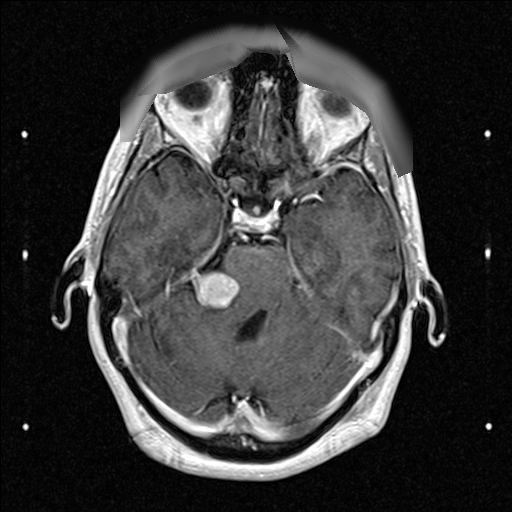
Axial MRI of the head at 1.5 T in a 48-year-old female patient, acquired for Gamma Knife radiosurgery planning. The patient's right is on the left of the image.
Contrast-enhanced T1-weighted image, slice 45/120 from the bottom; slice spacing 1.5 mm.
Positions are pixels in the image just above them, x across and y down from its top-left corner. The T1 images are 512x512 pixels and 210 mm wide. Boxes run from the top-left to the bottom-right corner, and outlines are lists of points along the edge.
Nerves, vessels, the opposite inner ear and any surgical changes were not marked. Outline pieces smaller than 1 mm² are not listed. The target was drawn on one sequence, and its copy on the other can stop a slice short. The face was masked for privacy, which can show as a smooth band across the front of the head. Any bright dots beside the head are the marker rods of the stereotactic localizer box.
Right vestibular schwannoma: outline (195 291), (201 277), (214 272), (224 273), (236 280), (240 286), (238 294), (225 308), (202 305), (197 300). On this slice it is 18 mm along its longest axis and 15 mm across. It enhances strongly and fairly evenly.
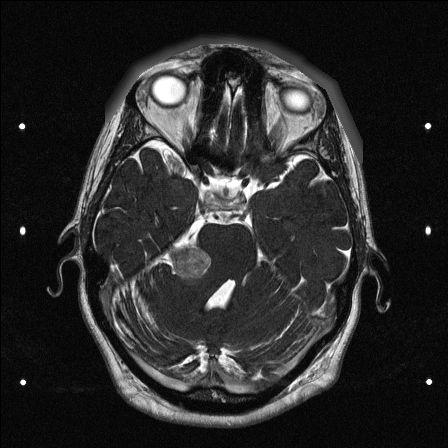
The matching high-resolution T2-weighted (CISS) slice (37 of 80).
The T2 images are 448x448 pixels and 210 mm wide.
Tumor: outline (211 259), (209 266), (200 278), (197 279), (178 276), (173 271), (172 263), (173 256), (178 249), (188 246), (196 247), (208 254). On this slice it is 18 mm along its longest axis and 16 mm across. Its signal is lower than that of CSF on this sequence.
This level passes through the upper part of a right vestibular schwannoma that spans 32 mm from bottom to top.